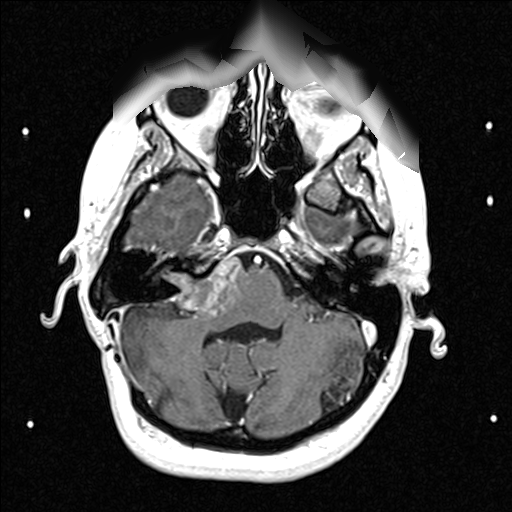
Stereotactic planning MRI (1.5 T), axial, 42-year-old female patient. Standard radiological display.
Contrast-enhanced T1-weighted 3D gradient-echo image, slice 38/120 from the bottom; slice spacing 1.5 mm.
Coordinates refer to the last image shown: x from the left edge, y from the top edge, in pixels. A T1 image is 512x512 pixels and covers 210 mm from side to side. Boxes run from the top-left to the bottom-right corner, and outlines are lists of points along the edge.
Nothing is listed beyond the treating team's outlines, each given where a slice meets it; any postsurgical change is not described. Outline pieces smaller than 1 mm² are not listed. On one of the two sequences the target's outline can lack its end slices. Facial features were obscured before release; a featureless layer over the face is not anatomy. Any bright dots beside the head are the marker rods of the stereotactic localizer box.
There is a right-sided vestibular schwannoma (acoustic neuroma), outline (245 279), (239 293), (219 316), (211 316), (179 308), (176 299), (179 288), (164 279), (162 275), (177 273), (185 273), (194 280), (206 278), (223 259), (235 257), (243 266). It measures 34 x 25 mm on this slice (longest diameter and the width at right angles to it). The enhancement is patchy, and part of the lesion stays darker.
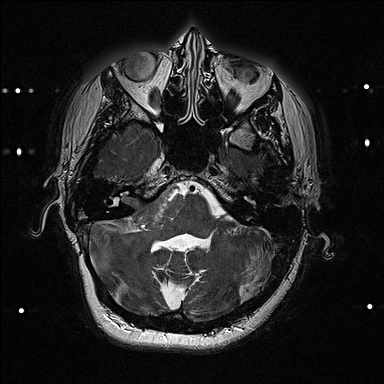
T2-weighted 3D turbo spin-echo image at about the same level (slice 21 of 40).
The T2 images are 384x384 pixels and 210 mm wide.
Schwannoma, 2 parts, outline (179 187), (183 197), (182 206), (164 228), (153 229), (137 225), (132 221), (131 215), (134 209), (144 202), (155 200), (167 187), (176 185); outline (143 202), (134 209), (132 206), (122 201), (122 199), (126 197), (136 197). Compared with the bright fluid it appears gray.
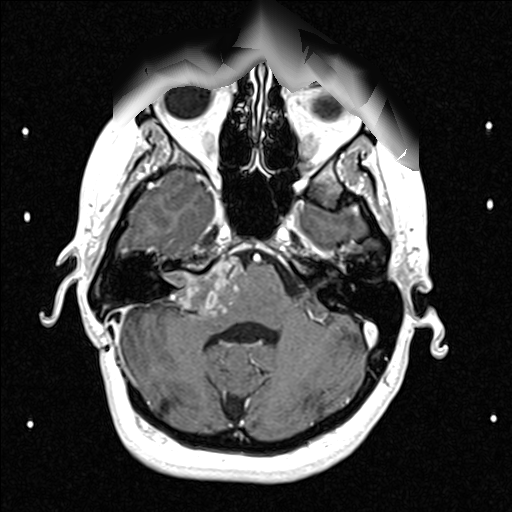
Next slice up, contrast-enhanced T1-weighted 3D gradient-echo (39 of 120).
Schwannoma, outline (162 276), (169 272), (182 271), (206 275), (226 256), (238 257), (245 273), (243 283), (231 306), (213 316), (189 312), (177 304), (174 299), (177 287), (168 283). It measures 34 x 24 mm on this slice (longest diameter and the width at right angles to it).
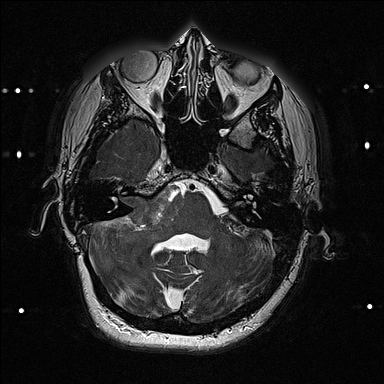
T2-weighted 3D turbo spin-echo image at about the same level (slice 22 of 40).
Schwannoma, outline (183 196), (182 204), (172 222), (165 227), (159 229), (141 226), (132 220), (130 216), (132 207), (125 204), (121 199), (126 196), (135 196), (154 199), (169 184), (177 185). It measures 34 x 24 mm on this slice (longest diameter and the width at right angles to it).
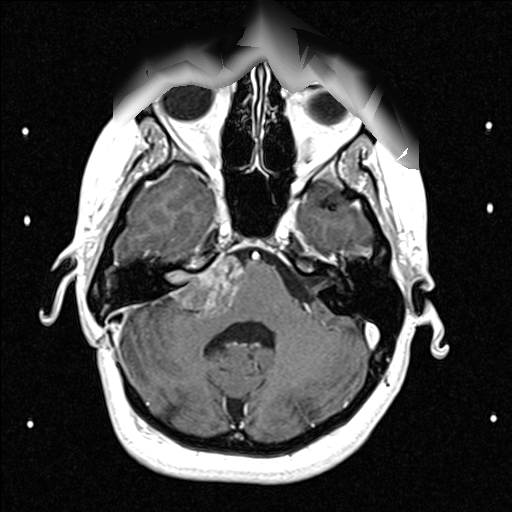
Next slice up, contrast-enhanced T1-weighted 3D gradient-echo (40 of 120).
Schwannoma, outline (243 276), (231 303), (215 315), (200 314), (182 307), (173 295), (190 283), (176 284), (166 278), (166 274), (172 272), (188 274), (205 272), (226 256), (238 258). It measures 32 x 24 mm on this slice (longest diameter and the width at right angles to it).
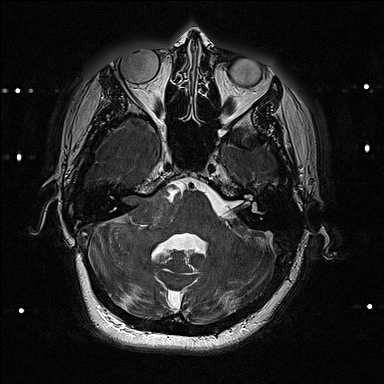
T2-weighted 3D turbo spin-echo image at about the same level (slice 23 of 40).
Schwannoma, outline (182 199), (172 220), (160 228), (149 228), (136 222), (129 214), (141 205), (128 204), (123 201), (127 196), (145 197), (154 196), (169 184), (178 186). It measures 32 x 24 mm on this slice (longest diameter and the width at right angles to it).
Largest axial size 34 x 25 mm, craniocaudal extent 26 mm, volume 7.3 cm³ (from the T1 outlines on all slices).